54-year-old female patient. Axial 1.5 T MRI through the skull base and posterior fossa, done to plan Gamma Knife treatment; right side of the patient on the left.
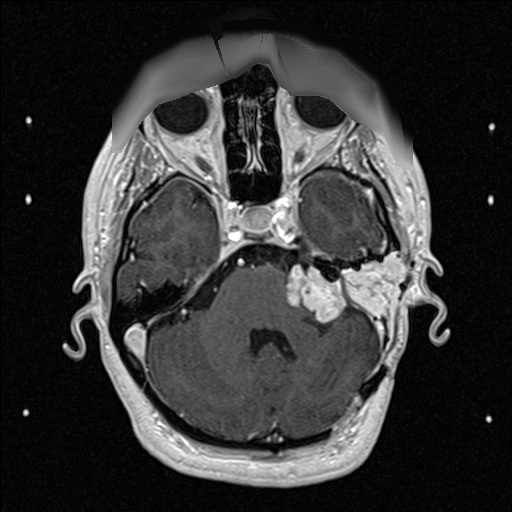
Contrast-enhanced T1-weighted 3D gradient-echo, slice 38 of 120 (counted upward, 1.5 mm apart).
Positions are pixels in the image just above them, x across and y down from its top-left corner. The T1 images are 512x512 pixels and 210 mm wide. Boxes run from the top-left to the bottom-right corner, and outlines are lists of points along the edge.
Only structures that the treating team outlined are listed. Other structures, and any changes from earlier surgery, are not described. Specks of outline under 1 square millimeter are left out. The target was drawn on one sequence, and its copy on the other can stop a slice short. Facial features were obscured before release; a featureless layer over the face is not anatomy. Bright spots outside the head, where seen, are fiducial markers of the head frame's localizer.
Vestibular schwannoma on the left, box {"x1": 285, "y1": 264, "x2": 345, "y2": 324}. On this slice it is 28 mm along its longest axis and 23 mm across. The lesion enhances.
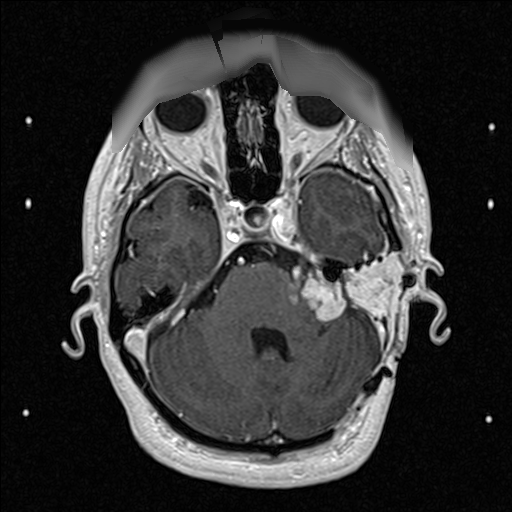
Contrast-enhanced T1-weighted 3D gradient-echo, one slice higher (39/120).
Tumor: box {"x1": 292, "y1": 269, "x2": 347, "y2": 323}. On this slice it is 23 mm along its longest axis and 20 mm across. It enhances unevenly, with darker areas inside.
These levels pass through the upper part of a left vestibular schwannoma that spans 20 mm from bottom to top.